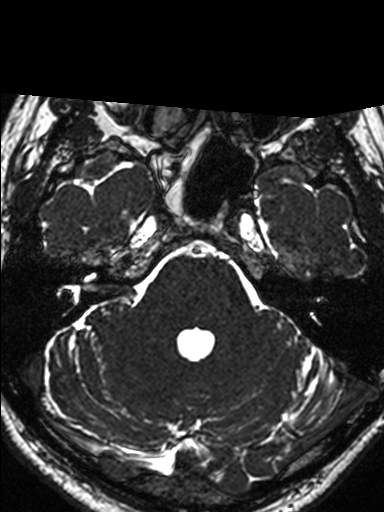
Axial MRI of the internal auditory canals at 1.5 T in a man, from routine clinical care. The patient's right is on the left of the image.
High-resolution T2-weighted (CISS) image, slice 43/72 from the bottom; slice spacing 0.7 mm.
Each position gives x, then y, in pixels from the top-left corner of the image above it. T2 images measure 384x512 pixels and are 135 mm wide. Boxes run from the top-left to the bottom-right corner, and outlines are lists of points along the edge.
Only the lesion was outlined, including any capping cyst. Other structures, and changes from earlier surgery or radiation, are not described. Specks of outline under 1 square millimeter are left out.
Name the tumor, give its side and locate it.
There is a right-sided vestibular schwannoma (acoustic neuroma), outline [98, 287], [98, 291], [100, 291], [102, 293], [121, 294], [121, 295], [126, 296], [128, 298], [131, 298], [135, 295], [135, 290], [129, 286], [117, 286], [117, 285], [106, 284], [106, 285], [102, 285], [102, 286]. It measures 13 x 4.3 mm on this slice (longest diameter and the width at right angles to it). Its signal is lower than that of CSF on this sequence.
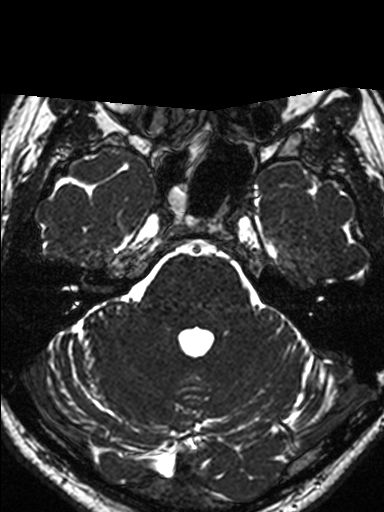
1.4 mm higher: slice 45/72.
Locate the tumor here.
Tumor: box left=97, top=287, right=112, bottom=293. It measures 5.5 x 3.3 mm on this slice (longest diameter and the width at right angles to it). This slice clips the upper edge of the tumor.
These levels pass through the upper part of the tumor, which is 7 mm tall in all.